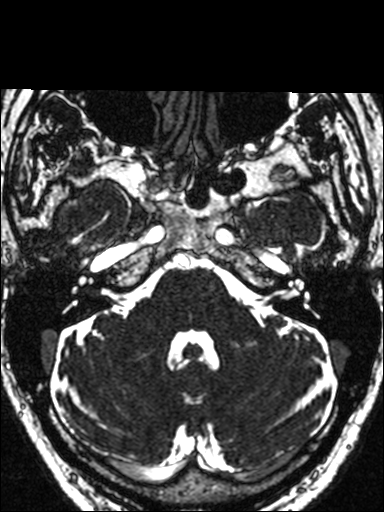
Routine clinical MRI of the inner ear region (axial, 1.5 T), male patient; right side of the patient on the left.
CISS image, slice 29/64 from the bottom; slice spacing 0.7 mm.
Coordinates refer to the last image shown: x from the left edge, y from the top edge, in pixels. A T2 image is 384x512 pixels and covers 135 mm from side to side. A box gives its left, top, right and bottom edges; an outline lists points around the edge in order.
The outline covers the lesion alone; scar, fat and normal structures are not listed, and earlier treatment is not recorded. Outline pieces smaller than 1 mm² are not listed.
Right acoustic neuroma (vestibular schwannoma): box left=84, top=285, right=100, bottom=297. On this slice it is 6.6 mm along its longest axis and 3.8 mm across. The tumor's outline begins on this slice and continues upward.
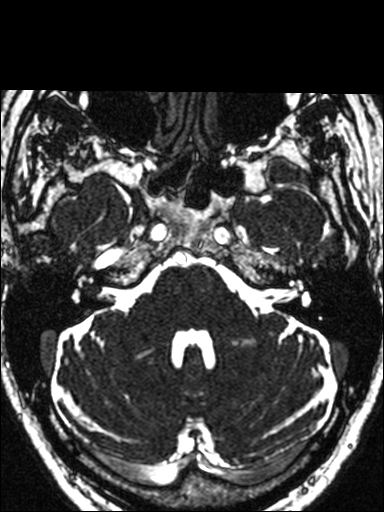
1.4 mm higher: slice 31/64.
The tumor on this image: box left=83, top=282, right=102, bottom=296. On this slice it is 7.1 mm along its longest axis and 5.1 mm across.
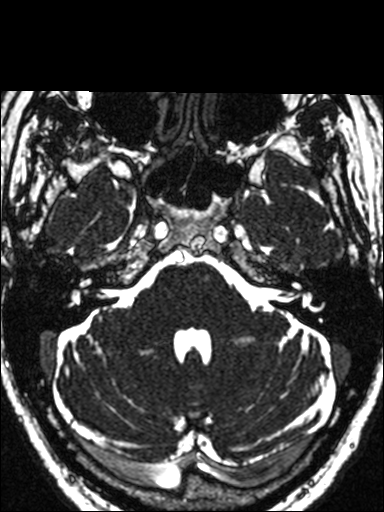
1.4 mm higher: slice 33/64.
The tumor on this image: box left=89, top=289, right=99, bottom=297. On this slice it is 4.2 mm along its longest axis and 3.2 mm across. This is the highest slice with a tumor outline.
These levels pass through most of a right acoustic neuroma (vestibular schwannoma) that spans 3.5 mm from bottom to top.